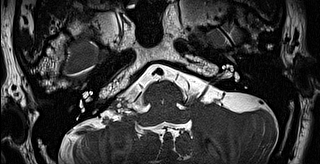
Routine clinical MRI of the inner ear region (axial, 3 T), male patient; right side of the patient on the left.
Slice 38 of 80, T2-weighted 3D SPACE (0.5 mm spacing, numbered from below).
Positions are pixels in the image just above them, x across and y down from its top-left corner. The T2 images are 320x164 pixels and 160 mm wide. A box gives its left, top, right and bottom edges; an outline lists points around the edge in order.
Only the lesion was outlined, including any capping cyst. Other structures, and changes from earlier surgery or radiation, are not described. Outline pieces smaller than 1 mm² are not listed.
Right vestibular schwannoma (acoustic neuroma): outline [124,96], [121,96], [120,98], [115,99], [112,102], [112,104], [110,105], [110,109], [112,109], [115,113], [124,112], [128,108], [128,101], [125,100]. On this slice it is 9.8 mm along its longest axis and 7.8 mm across.
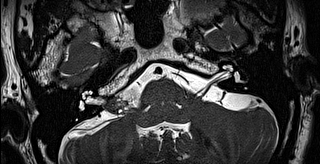
1 mm higher: slice 40/80.
The tumor on this image: outline [102,104], [103,108], [107,109], [109,112], [111,112], [113,114], [122,114], [123,108], [126,105], [128,105], [128,102], [127,101], [122,101], [119,97], [116,97], [116,98], [109,98], [109,99], [105,100], [104,103]. On this slice it is 13 mm along its longest axis and 8.8 mm across. It is darker than the cerebrospinal fluid.
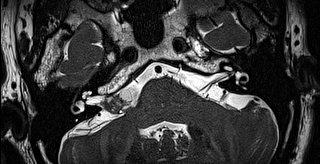
1 mm higher: slice 42/80.
The tumor on this image: outline [100,103], [100,106], [104,107], [105,110], [108,110], [108,112], [118,113], [125,106], [125,100], [122,100], [121,97], [109,96], [109,97], [105,97], [105,102]. On this slice it is 13 mm along its longest axis and 9.2 mm across.
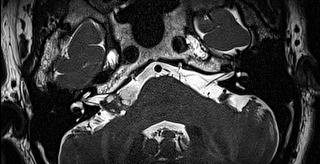
1 mm higher: slice 44/80.
The tumor on this image: outline [100,102], [102,108], [104,108], [105,111], [107,111], [108,113], [120,113], [121,110], [128,109], [128,106], [122,103], [121,98], [118,94], [109,94], [104,100]. On this slice it is 14 mm along its longest axis and 10 mm across.
These levels pass through the lower part of a right vestibular schwannoma (acoustic neuroma) that spans 12 mm from bottom to top.